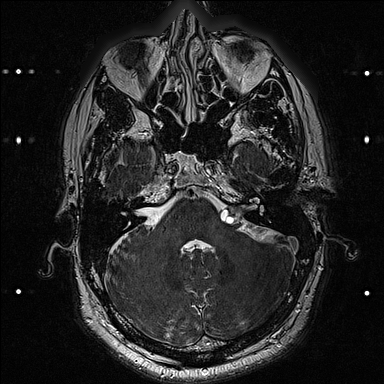
Stereotactic planning MRI (1.5 T), axial, 52-year-old male patient. Standard radiological display.
Thin-slice T2-weighted TSE, slice 16 of 40 (counted upward, 1.5 mm apart).
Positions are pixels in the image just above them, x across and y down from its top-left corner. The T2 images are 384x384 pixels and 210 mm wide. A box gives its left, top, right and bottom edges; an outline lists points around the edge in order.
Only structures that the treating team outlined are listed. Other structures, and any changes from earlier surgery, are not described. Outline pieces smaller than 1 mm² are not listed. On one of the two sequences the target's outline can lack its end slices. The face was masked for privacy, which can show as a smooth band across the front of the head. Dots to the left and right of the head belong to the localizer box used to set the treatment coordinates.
Left vestibular schwannoma (acoustic neuroma): outline (245, 211), (245, 216), (236, 223), (225, 223), (221, 218), (221, 211), (228, 206), (239, 207). It measures 14 x 11 mm on this slice (longest diameter and the width at right angles to it).
The left cochlea: box [249, 197, 260, 204].
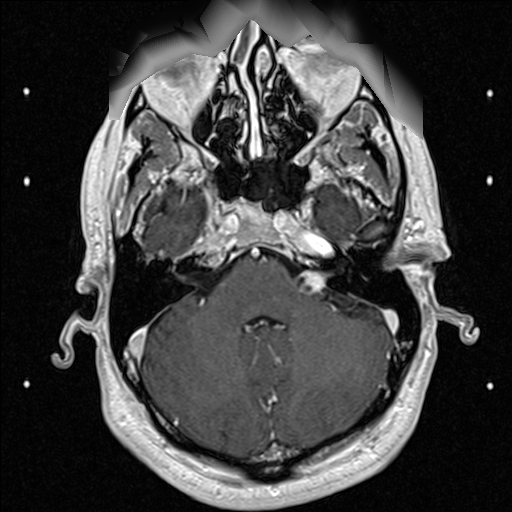
The matching post-gadolinium T1-weighted slice (35 of 120).
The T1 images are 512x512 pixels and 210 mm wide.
Tumor: outline (324, 277), (324, 287), (318, 293), (311, 294), (300, 292), (296, 286), (295, 280), (305, 271), (319, 273). It measures 12 x 9.6 mm on this slice (longest diameter and the width at right angles to it). The enhancement is patchy, and part of the lesion stays darker.
The left cochlea: 2 parts, box [339, 259, 346, 266]; box [334, 261, 339, 266].
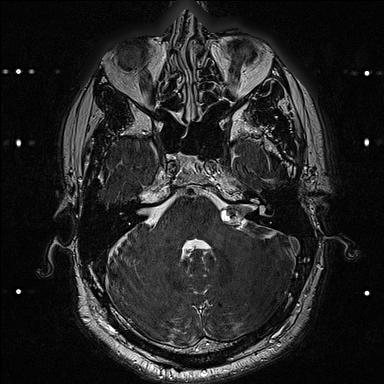
Next slice up, thin-slice T2-weighted TSE (17 of 40).
Tumor: outline (253, 209), (245, 214), (241, 222), (237, 224), (228, 224), (223, 222), (221, 219), (222, 211), (223, 208), (229, 204), (243, 205). It measures 18 x 12 mm on this slice (longest diameter and the width at right angles to it).
The left cochlea: box [250, 198, 259, 204].
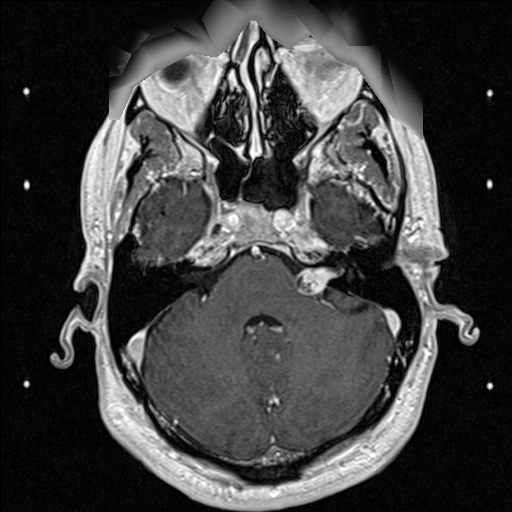
The matching post-gadolinium T1-weighted slice (36 of 120).
Tumor: outline (337, 275), (336, 277), (328, 282), (322, 292), (315, 295), (301, 293), (295, 287), (296, 278), (298, 274), (306, 268), (319, 269), (336, 273). It measures 18 x 12 mm on this slice (longest diameter and the width at right angles to it).
The left cochlea: box [334, 259, 347, 267].
These levels pass through the lower part of a left vestibular schwannoma (acoustic neuroma) that spans 14 mm from bottom to top.
The shortest distance from the tumor to the cochlea, over all slices, is 3.3 mm.